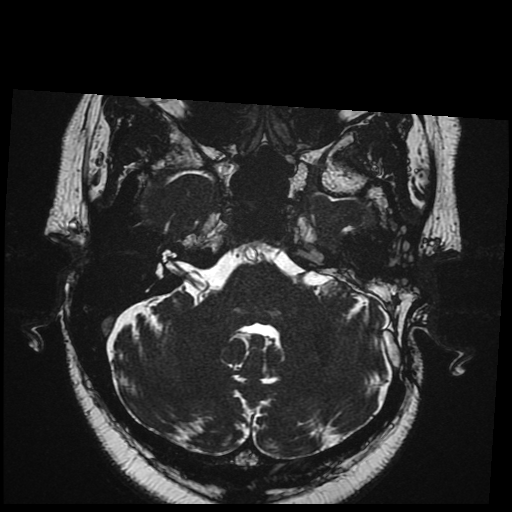
Routine MRI of the internal auditory meatuses and cerebellopontine angles, axial plane, 1.5 T, woman. The patient's left is on the viewer's right.
High-resolution T2-weighted (FIESTA), slice 33 of 64 (counted upward, 0.5 mm apart).
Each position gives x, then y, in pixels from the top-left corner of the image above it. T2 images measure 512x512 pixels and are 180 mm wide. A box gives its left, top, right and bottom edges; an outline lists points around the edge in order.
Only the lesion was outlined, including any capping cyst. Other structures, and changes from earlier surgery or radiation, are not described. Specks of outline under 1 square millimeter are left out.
Left acoustic neuroma (vestibular schwannoma): box {"left": 297, "top": 273, "right": 306, "bottom": 284}. Longest in-plane diameter 4.7 mm, perpendicular width 2.9 mm. This is the lowest slice with a tumor outline.
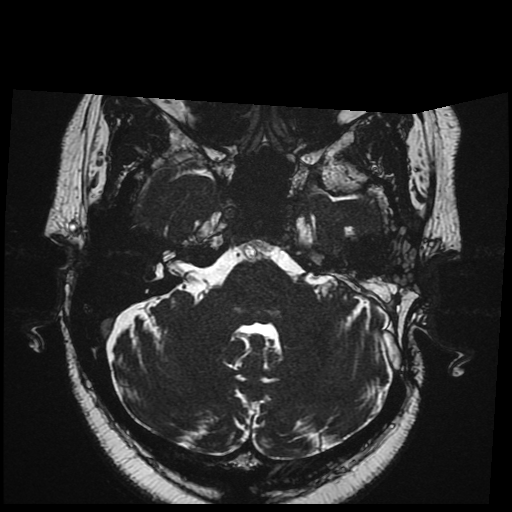
Slice 35 of 64.
The tumor on this image: box {"left": 299, "top": 277, "right": 304, "bottom": 284}. Longest in-plane diameter 2.6 mm, perpendicular width 2.2 mm.
Left acoustic neuroma (vestibular schwannoma), 4.7 x 2.9 mm at its widest on T2, 2 mm craniocaudally; volume 0.01 cm³.